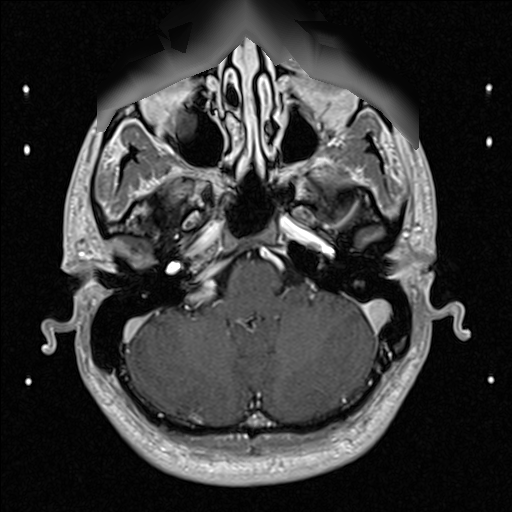
Stereotactic planning MRI (1.5 T), axial, 32-year-old male patient. Standard radiological display.
Contrast-enhanced T1-weighted, slice 32 of 120 (counted upward, 1.5 mm apart).
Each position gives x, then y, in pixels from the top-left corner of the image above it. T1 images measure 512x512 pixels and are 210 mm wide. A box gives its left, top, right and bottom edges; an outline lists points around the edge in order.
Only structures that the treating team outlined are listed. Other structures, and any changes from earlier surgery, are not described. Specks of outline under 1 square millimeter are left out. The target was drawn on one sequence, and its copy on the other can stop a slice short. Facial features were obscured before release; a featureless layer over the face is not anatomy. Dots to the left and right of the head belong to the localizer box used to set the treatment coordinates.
Vestibular schwannoma (acoustic neuroma) on the right, outline [214, 283], [213, 291], [211, 291], [208, 298], [201, 299], [195, 304], [188, 302], [187, 297], [190, 295], [202, 291], [205, 283], [208, 282]. It measures 13 x 5.7 mm on this slice (longest diameter and the width at right angles to it). The lesion enhances. The tumor's outline begins on this slice and continues upward.
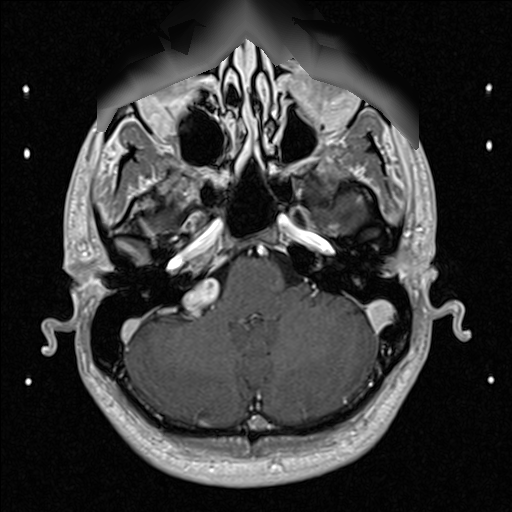
Next slice up, contrast-enhanced T1-weighted (33 of 120).
Schwannoma, outline [191, 315], [191, 311], [187, 310], [183, 302], [185, 295], [195, 290], [198, 286], [206, 279], [211, 278], [216, 280], [219, 284], [219, 293], [216, 300], [210, 303], [200, 307], [200, 314], [198, 317]. It measures 18 x 11 mm on this slice (longest diameter and the width at right angles to it). It is bright after contrast.
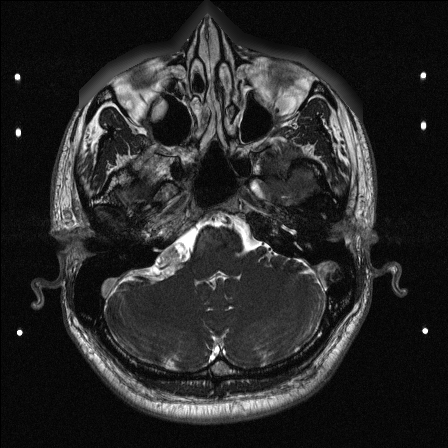
The matching CISS slice (32 of 80).
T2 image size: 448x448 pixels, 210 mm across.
Schwannoma, outline [184, 244], [186, 248], [186, 255], [183, 260], [178, 264], [170, 267], [170, 272], [168, 275], [162, 273], [162, 270], [159, 268], [156, 264], [158, 257], [166, 253], [175, 243], [179, 242]. It measures 17 x 10 mm on this slice (longest diameter and the width at right angles to it).
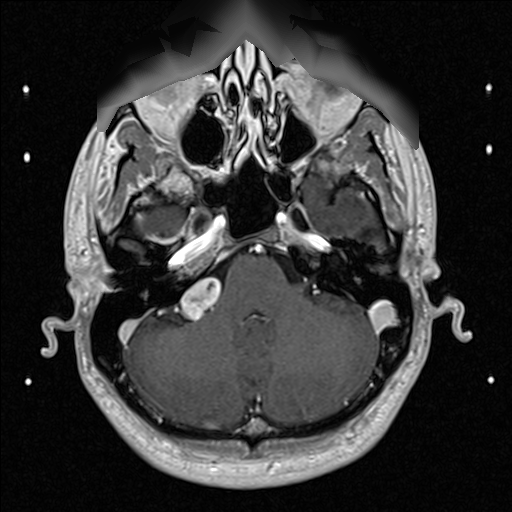
Next slice up, contrast-enhanced T1-weighted (34 of 120).
Schwannoma, outline [194, 321], [186, 314], [182, 307], [182, 298], [186, 292], [200, 280], [209, 277], [216, 278], [219, 281], [221, 286], [218, 300], [210, 308], [204, 311], [203, 315], [200, 319]. It measures 20 x 14 mm on this slice (longest diameter and the width at right angles to it). The lesion enhances.
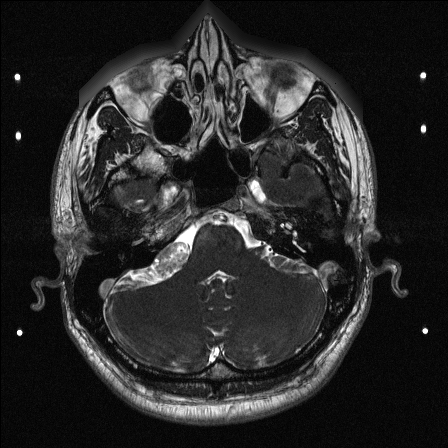
The matching CISS slice (33 of 80).
Schwannoma, outline [185, 243], [188, 249], [186, 260], [180, 267], [174, 270], [173, 274], [170, 277], [165, 279], [159, 274], [153, 264], [155, 259], [159, 254], [171, 244], [178, 241]. It measures 19 x 13 mm on this slice (longest diameter and the width at right angles to it).
These levels pass through the lower part of the tumor, which is 16 mm tall in all.